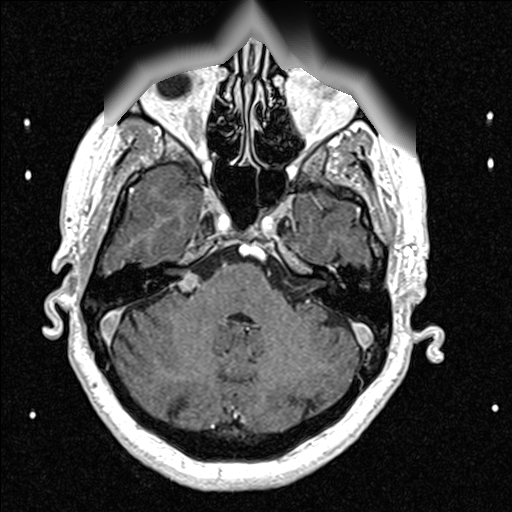
Axial MRI of the head at 1.5 T in a 65-year-old woman, acquired for Gamma Knife radiosurgery planning. The patient's right is on the left of the image.
Slice 32 of 160, contrast-enhanced T1-weighted 3D gradient-echo (1 mm spacing, numbered from below).
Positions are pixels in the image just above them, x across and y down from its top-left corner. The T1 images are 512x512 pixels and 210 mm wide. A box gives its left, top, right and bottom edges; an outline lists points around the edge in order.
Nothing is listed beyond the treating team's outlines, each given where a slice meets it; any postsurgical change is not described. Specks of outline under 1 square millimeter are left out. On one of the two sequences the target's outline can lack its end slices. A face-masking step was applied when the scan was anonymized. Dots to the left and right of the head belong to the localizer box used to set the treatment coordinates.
On the patient's right side there is a vestibular schwannoma (acoustic neuroma): box x1=179, y1=271, x2=198, y2=291. It measures 8.7 x 6.5 mm on this slice (longest diameter and the width at right angles to it). It enhances strongly and fairly evenly.
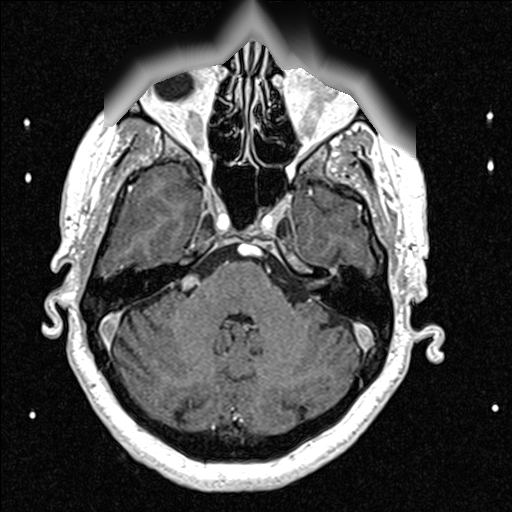
Contrast-enhanced T1-weighted 3D gradient-echo, one slice higher (33/160).
The tumor on this image: box x1=182, y1=276, x2=198, y2=290. It measures 7.2 x 4.9 mm on this slice (longest diameter and the width at right angles to it). It is bright after contrast.
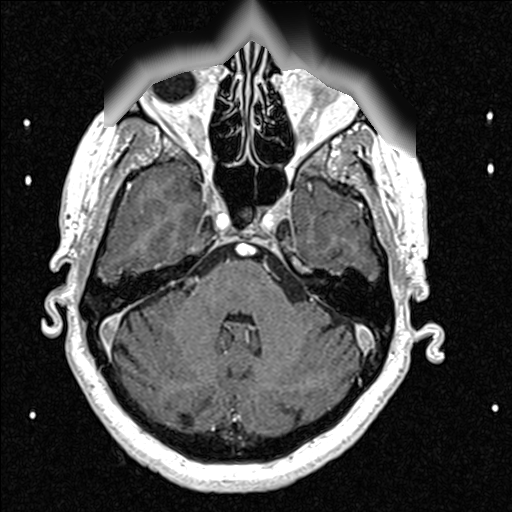
Contrast-enhanced T1-weighted 3D gradient-echo, one slice higher (34/160).
The tumor on this image: box x1=186, y1=278, x2=194, y2=286. It measures 3.6 x 2.6 mm on this slice (longest diameter and the width at right angles to it). The tumor's outline ends on this slice.
These levels pass through the upper part of a right vestibular schwannoma (acoustic neuroma) that spans 8 mm from bottom to top.